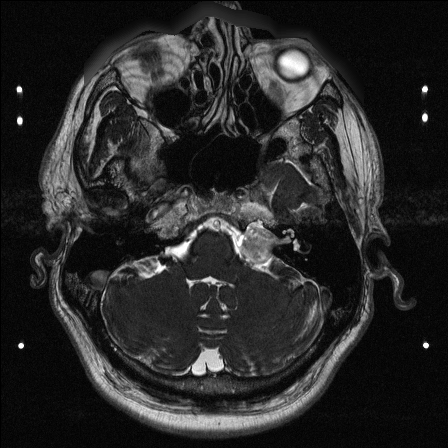
Stereotactic planning MRI (1.5 T), axial, 55-year-old male patient. Standard radiological display.
Slice 25 of 80, high-resolution T2-weighted (CISS) (1.5 mm spacing, numbered from below).
FINDINGS:
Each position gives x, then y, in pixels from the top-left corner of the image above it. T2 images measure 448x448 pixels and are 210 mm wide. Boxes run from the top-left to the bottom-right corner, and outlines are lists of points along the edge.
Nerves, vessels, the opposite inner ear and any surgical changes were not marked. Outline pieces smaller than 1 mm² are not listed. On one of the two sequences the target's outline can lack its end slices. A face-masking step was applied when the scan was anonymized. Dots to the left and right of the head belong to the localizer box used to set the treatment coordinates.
Left acoustic neuroma (vestibular schwannoma): outline (280,241), (273,245), (272,253), (269,260), (262,264), (254,263), (247,259), (237,243), (238,238), (249,228), (255,226), (263,227), (269,230). On this slice it is 20 mm along its longest axis and 18 mm across.
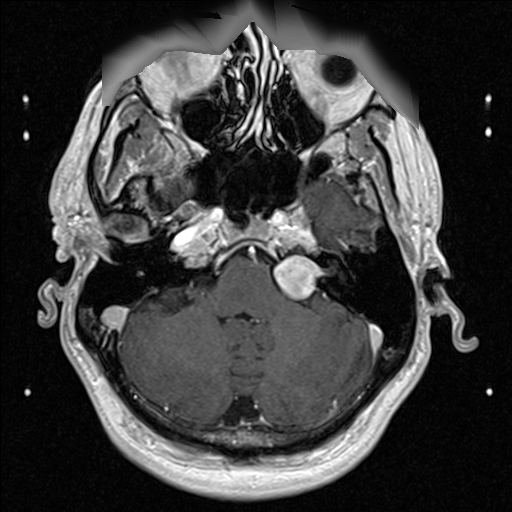
The matching contrast-enhanced T1-weighted 3D gradient-echo slice (28 of 120).
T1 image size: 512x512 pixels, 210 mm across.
Tumor: outline (324,273), (324,275), (315,278), (313,292), (302,299), (293,299), (285,293), (274,276), (275,267), (287,258), (294,255), (304,256), (310,259). On this slice it is 21 mm along its longest axis and 18 mm across. It enhances strongly and fairly evenly.
IMPRESSION:
This level passes through the lower part of the tumor, which is 20 mm tall in all.